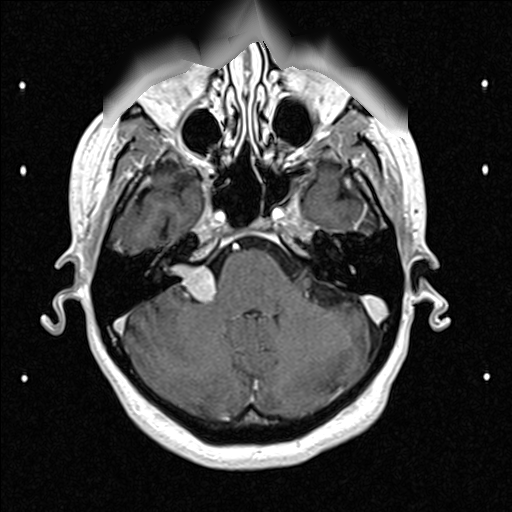
MRI through the posterior fossa, axial plane, 1.5 T. 48-year-old woman; planning study for stereotactic radiosurgery. Anterior is up and the patient's left is on the viewer's right.
Contrast-enhanced T1-weighted image, slice 34/120 from the bottom; slice spacing 1.5 mm.
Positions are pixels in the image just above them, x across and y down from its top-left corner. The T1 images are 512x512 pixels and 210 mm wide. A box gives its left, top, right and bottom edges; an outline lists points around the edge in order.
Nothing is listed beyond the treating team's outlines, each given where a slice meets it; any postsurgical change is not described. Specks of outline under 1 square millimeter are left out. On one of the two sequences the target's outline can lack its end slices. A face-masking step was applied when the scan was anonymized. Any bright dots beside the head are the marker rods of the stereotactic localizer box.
Right vestibular schwannoma (acoustic neuroma): outline (x=171, y=268), (x=179, y=264), (x=191, y=267), (x=200, y=266), (x=207, y=267), (x=214, y=278), (x=217, y=290), (x=215, y=297), (x=211, y=301), (x=207, y=302), (x=196, y=300), (x=187, y=291), (x=183, y=283), (x=182, y=277), (x=172, y=274). It measures 22 x 13 mm on this slice (longest diameter and the width at right angles to it). It enhances strongly and fairly evenly.
Cochlea on the right, box x1=159, y1=258, x2=171, y2=267.
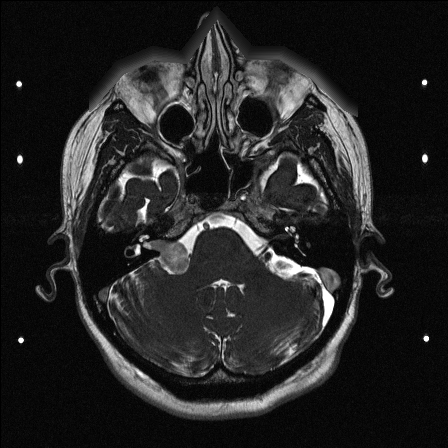
Nearly the same level, CISS, slice 32/80.
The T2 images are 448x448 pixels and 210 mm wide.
Schwannoma, outline (x=188, y=268), (x=185, y=272), (x=180, y=274), (x=171, y=271), (x=162, y=264), (x=159, y=252), (x=151, y=249), (x=149, y=244), (x=153, y=241), (x=158, y=240), (x=181, y=242), (x=185, y=246), (x=188, y=253), (x=190, y=264). It measures 22 x 14 mm on this slice (longest diameter and the width at right angles to it). It is darker than the cerebrospinal fluid.
Cochlea on the right, box x1=139, y1=235, x2=149, y2=242.
This level passes through the lower part of a right vestibular schwannoma (acoustic neuroma) that spans 14 mm from bottom to top.
At their closest over all slices, the outlines of the tumor and the cochlea are 1.9 mm apart.